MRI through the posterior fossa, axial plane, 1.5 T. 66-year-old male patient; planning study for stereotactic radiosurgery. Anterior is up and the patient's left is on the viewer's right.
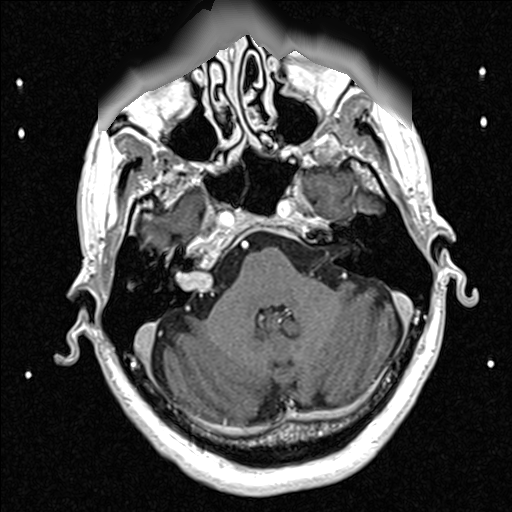
Contrast-enhanced T1-weighted, slice 34 of 120 (counted upward, 1.5 mm apart).
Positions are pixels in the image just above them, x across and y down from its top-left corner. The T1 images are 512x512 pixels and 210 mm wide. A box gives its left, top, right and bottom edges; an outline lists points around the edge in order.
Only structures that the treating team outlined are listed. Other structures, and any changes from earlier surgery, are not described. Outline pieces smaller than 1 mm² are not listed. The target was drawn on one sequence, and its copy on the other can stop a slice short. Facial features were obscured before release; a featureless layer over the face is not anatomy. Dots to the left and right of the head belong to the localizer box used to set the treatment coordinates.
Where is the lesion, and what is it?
On the patient's right side there is a vestibular schwannoma: outline (175 279), (179 273), (186 273), (194 271), (209 274), (213 280), (212 285), (207 292), (203 293), (199 292), (196 290), (190 291), (185 291). Longest in-plane diameter 15 mm, perpendicular width 9 mm. The lesion enhances fairly homogeneously.
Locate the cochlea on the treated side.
The right cochlea: 2 parts, box {"x1": 170, "y1": 265, "x2": 179, "y2": 274}; box {"x1": 179, "y1": 265, "x2": 184, "y2": 270}.
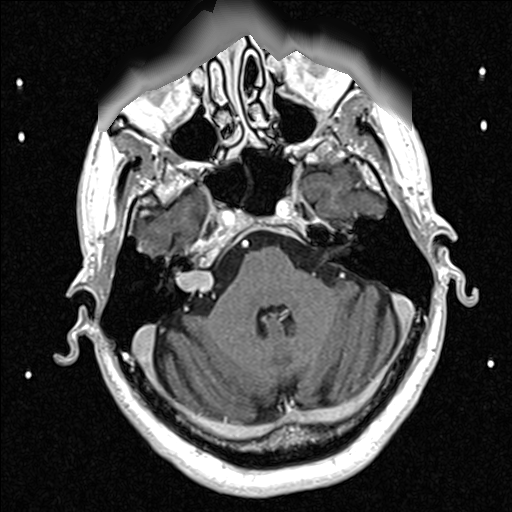
Next slice up, contrast-enhanced T1-weighted (35 of 120).
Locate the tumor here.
Tumor: outline (176 278), (180 274), (192 270), (209 271), (213 276), (213 284), (211 290), (205 293), (190 292), (184 291), (179 286), (176 282). Longest in-plane diameter 16 mm, perpendicular width 9.6 mm. It enhances strongly and fairly evenly.
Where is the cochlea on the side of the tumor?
The right cochlea: 2 parts, box {"x1": 170, "y1": 265, "x2": 179, "y2": 276}; box {"x1": 179, "y1": 266, "x2": 183, "y2": 271}.
These levels pass through the middle part of a right vestibular schwannoma that spans 9 mm from bottom to top.
Over all slices, the tumor's outline comes within 1 mm of the cochlea's.